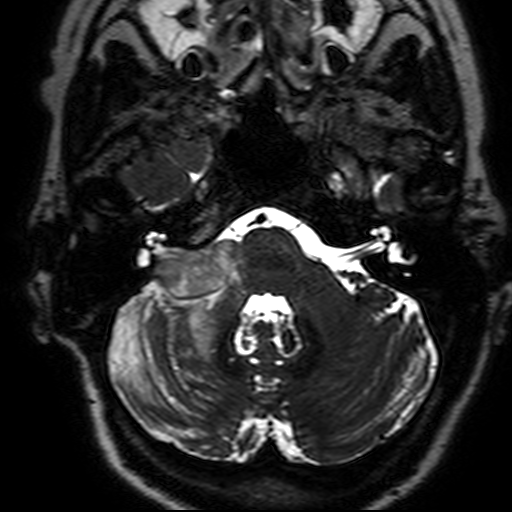
Axial 3 T MRI through the temporal bones and posterior fossa of a woman; standard radiological display. The plane is angled, so extents across slices are measured along the stack.
Heavily T2-weighted, slice 44 of 76 (counted upward, 0.5 mm apart).
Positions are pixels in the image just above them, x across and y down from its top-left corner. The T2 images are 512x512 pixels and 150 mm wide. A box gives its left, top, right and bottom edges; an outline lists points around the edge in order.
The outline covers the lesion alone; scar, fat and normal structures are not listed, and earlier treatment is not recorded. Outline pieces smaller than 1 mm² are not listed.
On the patient's right side there is a vestibular schwannoma: box (x1=155 y1=238 x2=249 y2=300). Longest in-plane diameter 28 mm, perpendicular width 16 mm. Compared with the bright fluid it appears gray.
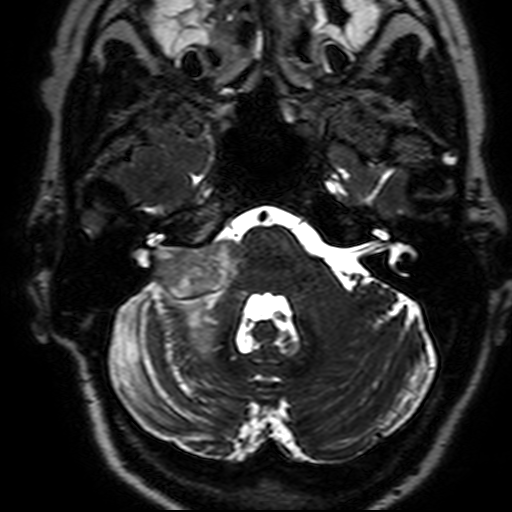
Slice 46 of 76, 1 mm higher.
Schwannoma, box (x1=156 y1=239 x2=250 y2=300). Longest in-plane diameter 29 mm, perpendicular width 16 mm.
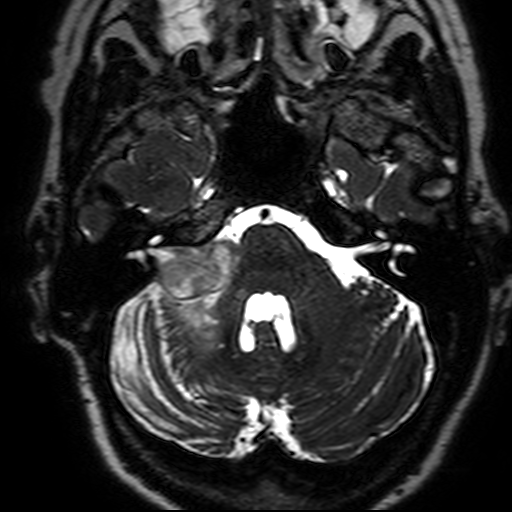
Slice 48 of 76, 1 mm higher.
Schwannoma, box (x1=160 y1=238 x2=241 y2=302). Longest in-plane diameter 25 mm, perpendicular width 18 mm. Compared with the bright fluid it appears gray.
Right vestibular schwannoma, 29 x 16 mm at its widest on T2, 18 mm craniocaudally; volume 3.8 cm³.